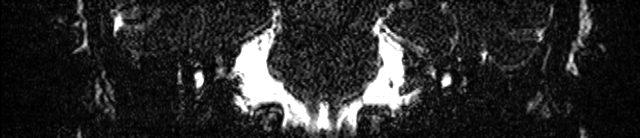
Coronal MRI of the internal auditory canals at 1.5 T in a male patient, from routine clinical care. The patient's right is on the left of the image. These are multiplanar reformats.
Slice 44 of 72, high-resolution T2-weighted (SPACE) (0.4 mm spacing, numbered from anterior to posterior).
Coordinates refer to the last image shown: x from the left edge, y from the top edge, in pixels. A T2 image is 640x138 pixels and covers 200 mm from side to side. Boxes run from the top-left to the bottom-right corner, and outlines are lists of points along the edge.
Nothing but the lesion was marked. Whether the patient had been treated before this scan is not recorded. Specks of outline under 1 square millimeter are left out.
There is a left-sided acoustic neuroma (vestibular schwannoma), outline (x=403, y=59), (x=403, y=62), (x=405, y=65), (x=405, y=73), (x=407, y=75), (x=406, y=84), (x=411, y=84), (x=411, y=85), (x=416, y=85), (x=416, y=86), (x=425, y=86), (x=434, y=81), (x=434, y=79), (x=431, y=77), (x=431, y=71), (x=430, y=71), (x=432, y=64), (x=430, y=64), (x=429, y=61). It measures 12 x 10 mm on this slice (longest diameter and the width at right angles to it). Compared with the bright fluid it appears gray.
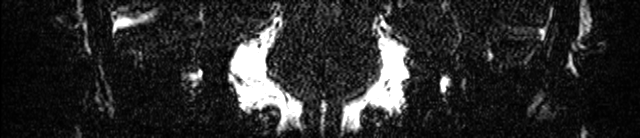
Slice 47 of 72, 1.2 mm further back.
Schwannoma, outline (x=404, y=59), (x=405, y=64), (x=410, y=72), (x=410, y=77), (x=404, y=82), (x=405, y=84), (x=409, y=85), (x=420, y=84), (x=423, y=80), (x=425, y=80), (x=423, y=75), (x=425, y=73), (x=432, y=72), (x=430, y=69), (x=431, y=65), (x=428, y=63), (x=428, y=61). It measures 10 x 9.2 mm on this slice (longest diameter and the width at right angles to it).
These levels pass through the middle part of the tumor, which measures 10 mm from front to back in all.